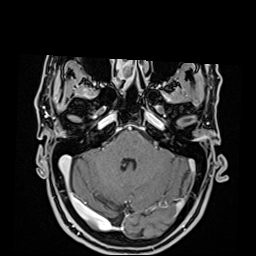
Axial MRI of the internal auditory canals at 1.5 T in a man, from routine clinical care. The patient's right is on the left of the image.
Contrast-enhanced T1-weighted, slice 26 of 64 (counted upward, 0.8 mm apart).
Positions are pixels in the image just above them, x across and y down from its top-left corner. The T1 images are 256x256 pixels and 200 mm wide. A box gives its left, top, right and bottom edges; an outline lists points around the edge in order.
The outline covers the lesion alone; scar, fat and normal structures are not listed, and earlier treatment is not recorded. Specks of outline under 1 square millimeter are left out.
Left vestibular schwannoma: 2 parts, box [162, 139, 167, 142]; box [154, 142, 158, 145]. The tumor's outline begins on this slice and continues upward.
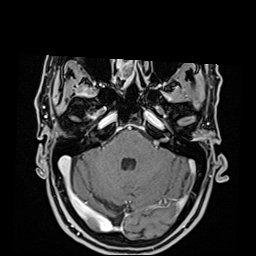
0.8 mm higher: slice 27/64.
Schwannoma, outline (169, 138), (165, 137), (165, 138), (162, 138), (159, 140), (154, 140), (153, 144), (155, 146), (157, 146), (160, 144), (160, 142), (167, 142), (169, 140). It measures 13 x 5.1 mm on this slice (longest diameter and the width at right angles to it).
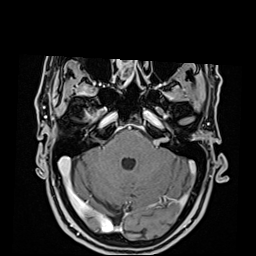
0.8 mm higher: slice 28/64.
Schwannoma, outline (170, 138), (169, 137), (162, 137), (162, 138), (155, 139), (153, 141), (153, 144), (158, 146), (160, 143), (168, 142), (170, 140). It measures 14 x 5.8 mm on this slice (longest diameter and the width at right angles to it). It enhances strongly and fairly evenly.
These levels pass through the lower part of a left vestibular schwannoma that spans 7.2 mm from bottom to top.